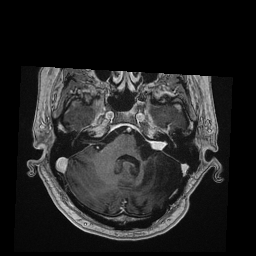
Axial 1.5 T MRI through the temporal bones and posterior fossa of a woman; standard radiological display.
Contrast-enhanced T1-weighted image, slice 31/108 from the bottom; slice spacing 1.5 mm.
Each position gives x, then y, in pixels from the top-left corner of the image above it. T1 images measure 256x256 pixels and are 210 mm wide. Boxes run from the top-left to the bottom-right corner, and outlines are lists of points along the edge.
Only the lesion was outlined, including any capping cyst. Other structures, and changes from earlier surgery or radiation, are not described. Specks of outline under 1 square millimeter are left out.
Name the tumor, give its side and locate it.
There is a left-sided vestibular schwannoma, outline (150, 142), (151, 147), (153, 150), (163, 150), (167, 145), (166, 141), (152, 141), (152, 142). Longest in-plane diameter 14 mm, perpendicular width 9 mm. It enhances strongly and fairly evenly.
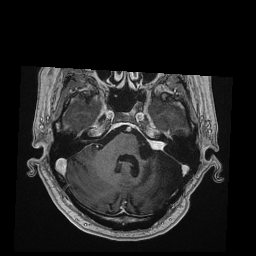
Slice 32 of 108.
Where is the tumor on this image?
Tumor: outline (149, 140), (149, 146), (150, 146), (150, 148), (152, 148), (152, 150), (162, 150), (167, 145), (167, 143), (165, 143), (164, 141). Longest in-plane diameter 15 mm, perpendicular width 9.6 mm. It enhances and is brighter than brain.
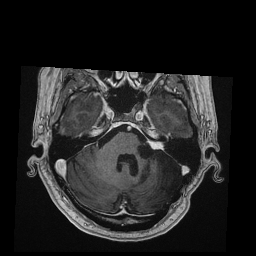
Slice 33 of 108.
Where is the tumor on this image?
Tumor: outline (148, 141), (148, 145), (153, 150), (164, 150), (164, 148), (165, 148), (165, 142), (163, 142), (163, 141). Longest in-plane diameter 15 mm, perpendicular width 9.8 mm. It enhances and is brighter than brain.
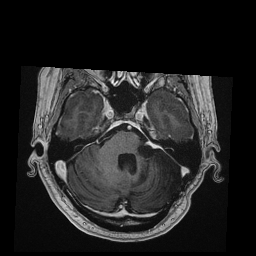
Slice 34 of 108.
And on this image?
Tumor: outline (145, 143), (146, 145), (151, 146), (153, 149), (157, 149), (157, 145), (152, 144), (151, 141), (147, 141). Longest in-plane diameter 11 mm, perpendicular width 5 mm.
Left vestibular schwannoma, 15 x 9.6 mm at its widest on T1, 14 mm craniocaudally; volume 0.68 cm³.